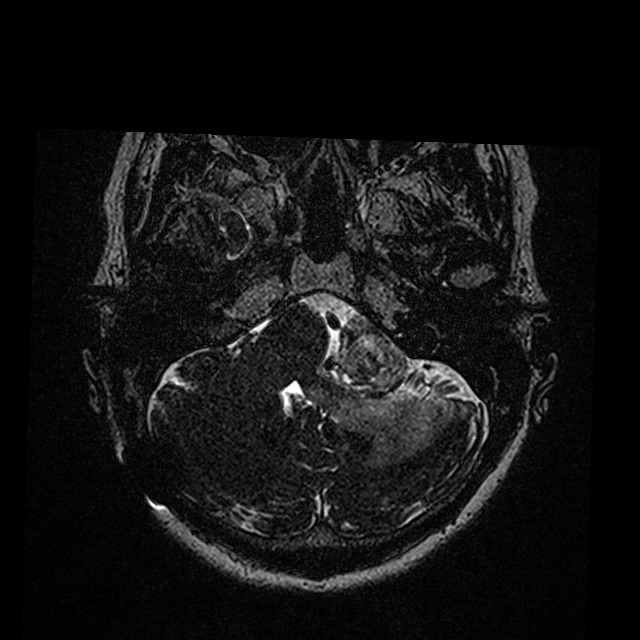
Routine clinical MRI of the inner ear region (axial, 1.5 T), woman; right side of the patient on the left.
High-resolution T2-weighted (SPACE), slice 45 of 104 (counted upward, 0.6 mm apart).
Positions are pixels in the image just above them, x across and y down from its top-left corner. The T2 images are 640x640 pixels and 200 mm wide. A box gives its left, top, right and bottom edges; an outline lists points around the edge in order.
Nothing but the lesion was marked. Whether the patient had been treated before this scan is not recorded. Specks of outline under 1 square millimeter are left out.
Left vestibular schwannoma: box (x1=338 y1=312 x2=408 y2=391). On this slice it is 26 mm along its longest axis and 23 mm across. Compared with the bright fluid it appears gray.
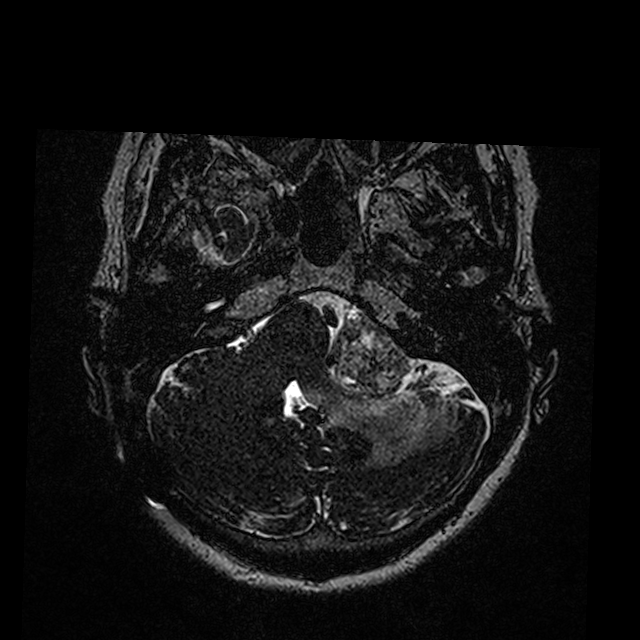
Slice 47 of 104.
Tumor: box (x1=333 y1=305 x2=409 y2=399). On this slice it is 31 mm along its longest axis and 24 mm across. It is darker than the cerebrospinal fluid.
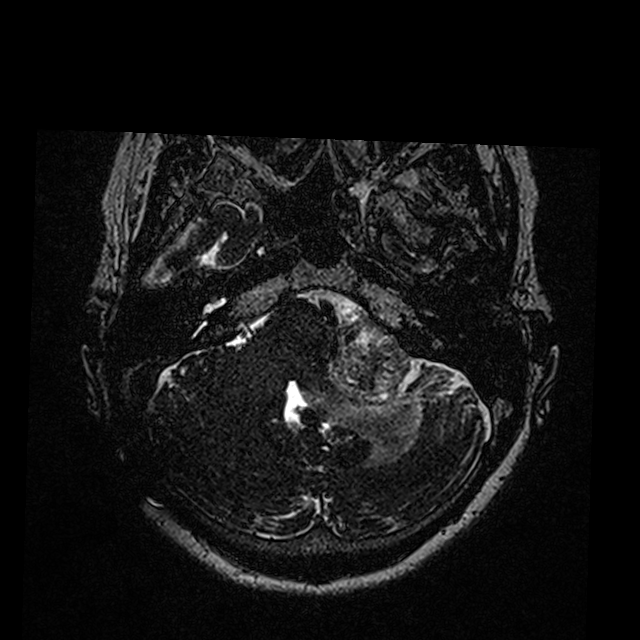
Slice 49 of 104.
Tumor: box (x1=333 y1=298 x2=409 y2=406). On this slice it is 35 mm along its longest axis and 25 mm across.
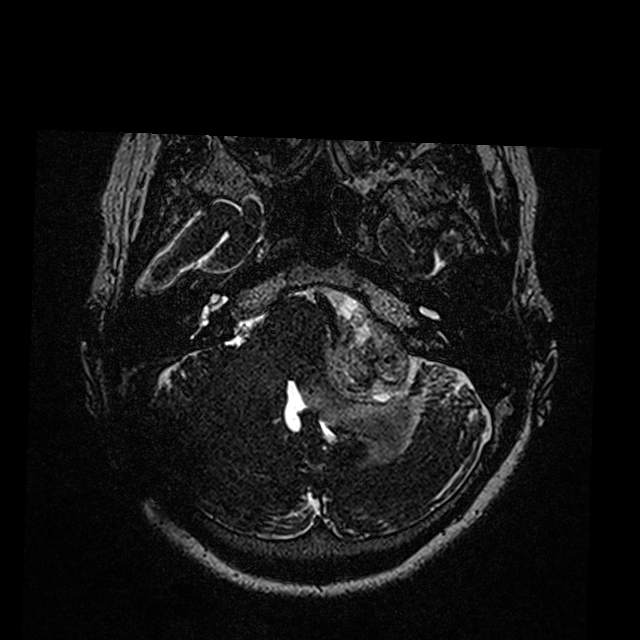
Slice 51 of 104.
Tumor: box (x1=329 y1=295 x2=409 y2=405). On this slice it is 37 mm along its longest axis and 25 mm across.
These levels pass through the middle part of the tumor, which is 44 mm tall in all.